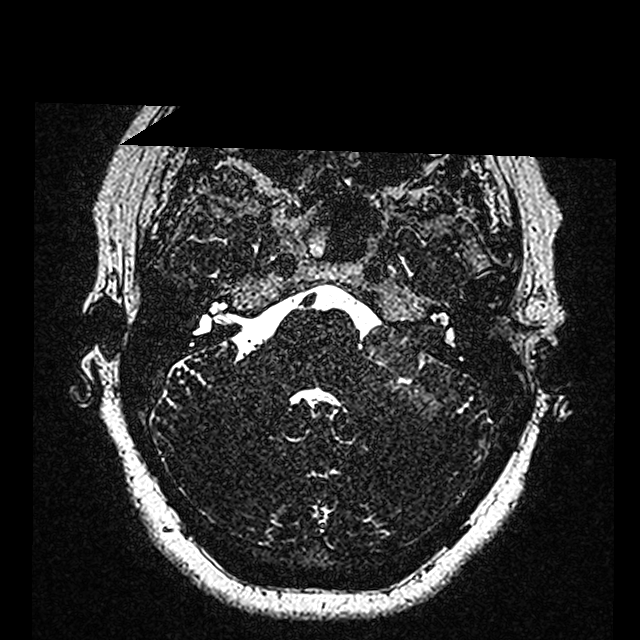
Axial 1.5 T MRI through the temporal bones and posterior fossa of a woman; standard radiological display.
Heavily T2-weighted, slice 37 of 72 (counted upward, 0.6 mm apart).
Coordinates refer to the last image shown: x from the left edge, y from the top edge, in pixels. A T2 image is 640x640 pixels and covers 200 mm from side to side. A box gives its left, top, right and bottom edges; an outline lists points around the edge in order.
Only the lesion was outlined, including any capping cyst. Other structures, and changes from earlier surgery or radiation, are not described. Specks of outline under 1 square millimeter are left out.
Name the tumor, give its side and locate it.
There is a left-sided acoustic neuroma (vestibular schwannoma), outline (442 326), (381 325), (373 328), (367 334), (363 345), (368 368), (379 381), (413 375), (419 368), (421 351), (436 345), (443 338), (445 330). On this slice it is 27 mm along its longest axis and 18 mm across. Its signal is lower than that of CSF on this sequence.
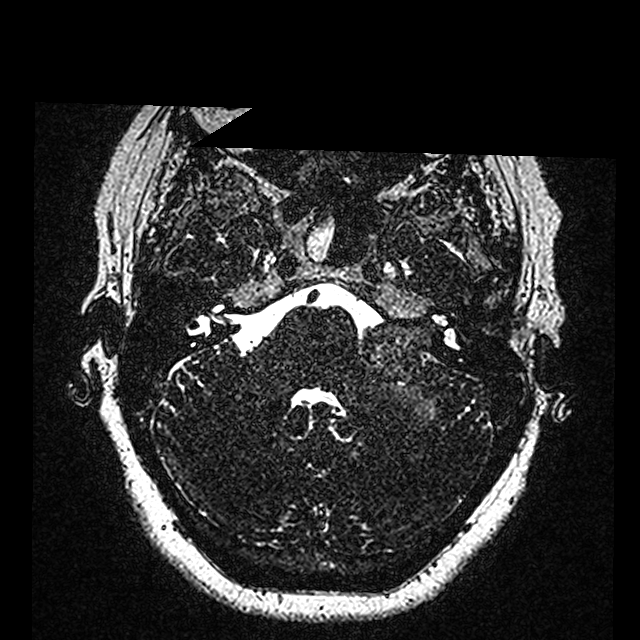
Slice 39 of 72.
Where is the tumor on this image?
Tumor: outline (443 328), (434 324), (430 318), (372 326), (366 330), (363 339), (362 360), (382 382), (403 384), (419 372), (422 353), (440 338). On this slice it is 27 mm along its longest axis and 20 mm across.
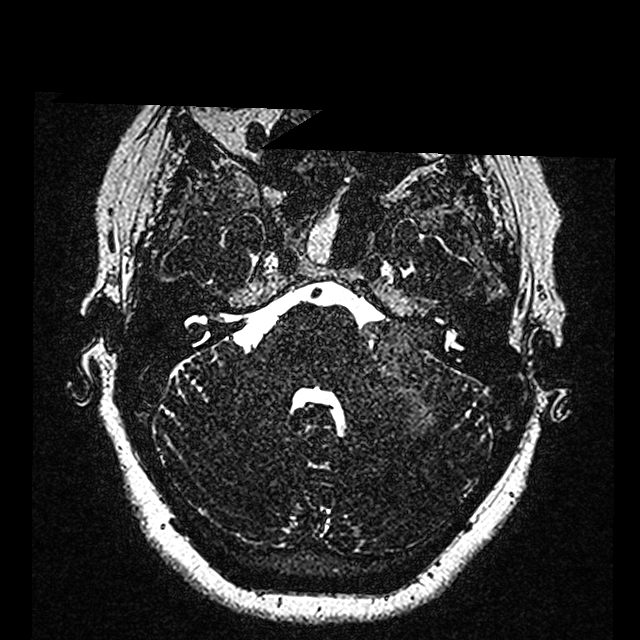
Slice 41 of 72.
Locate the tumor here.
Tumor: outline (433 318), (412 321), (383 319), (365 324), (360 333), (361 352), (366 373), (372 382), (389 387), (420 385), (423 380), (420 351), (442 339), (444 330). On this slice it is 28 mm along its longest axis and 26 mm across.
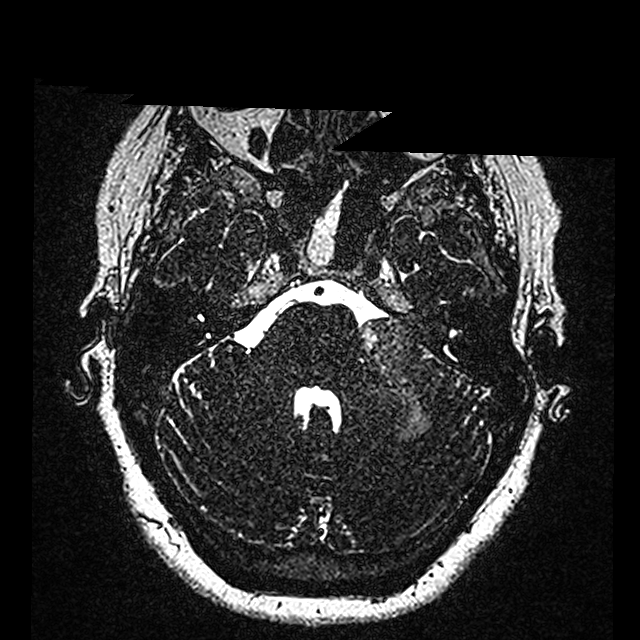
Slice 43 of 72.
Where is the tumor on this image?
Tumor: outline (436 322), (427 321), (416 312), (366 322), (359 333), (359 347), (371 381), (377 385), (402 388), (417 379), (420 374), (418 340), (436 330). On this slice it is 27 mm along its longest axis and 24 mm across.
These levels pass through the middle part of the tumor, which is 19 mm tall in all.